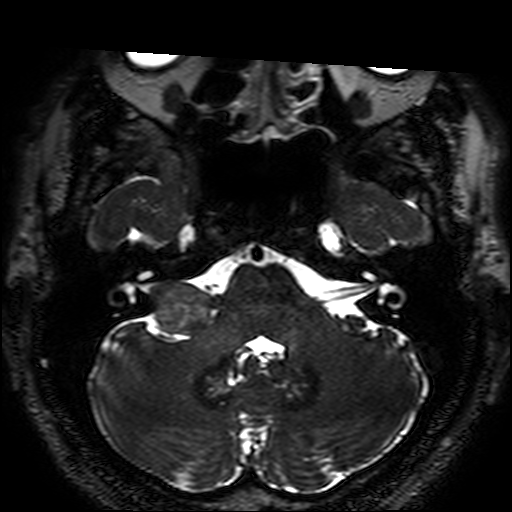
Axial MRI of the internal auditory canals at 3 T in a male patient, from routine clinical care. The patient's right is on the left of the image.
Heavily T2-weighted image, slice 37/75 from the bottom; slice spacing 0.5 mm.
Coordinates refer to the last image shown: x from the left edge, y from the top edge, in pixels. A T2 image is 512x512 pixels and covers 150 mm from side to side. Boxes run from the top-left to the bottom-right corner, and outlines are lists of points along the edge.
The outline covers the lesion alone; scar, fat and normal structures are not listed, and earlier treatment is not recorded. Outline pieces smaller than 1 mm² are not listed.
Right acoustic neuroma (vestibular schwannoma): outline (x=153, y=285), (x=151, y=296), (x=155, y=301), (x=156, y=317), (x=166, y=332), (x=196, y=333), (x=204, y=329), (x=217, y=314), (x=216, y=301), (x=196, y=284), (x=171, y=281). It measures 21 x 16 mm on this slice (longest diameter and the width at right angles to it). Its signal is lower than that of CSF on this sequence.
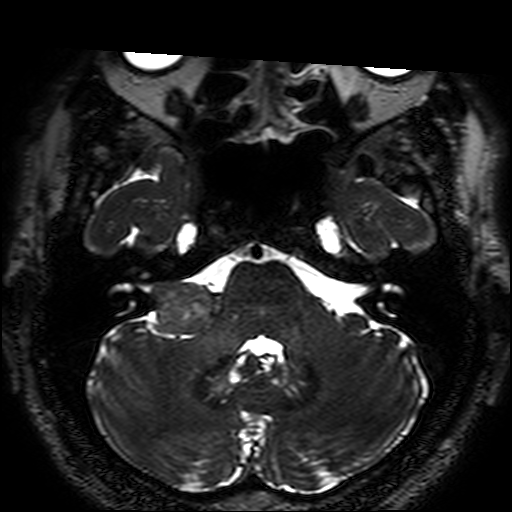
Slice 39 of 75.
The tumor on this image: outline (x=154, y=285), (x=152, y=295), (x=157, y=301), (x=157, y=316), (x=162, y=329), (x=172, y=333), (x=189, y=334), (x=206, y=328), (x=213, y=313), (x=213, y=294), (x=206, y=286), (x=180, y=281), (x=161, y=281). It measures 20 x 18 mm on this slice (longest diameter and the width at right angles to it). Compared with the bright fluid it appears gray.
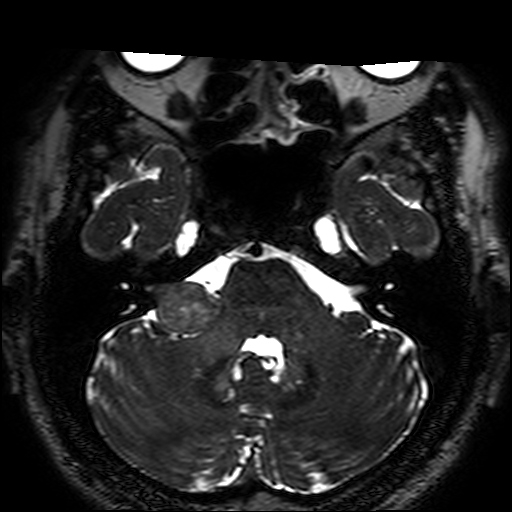
Slice 41 of 75.
The tumor on this image: outline (x=152, y=290), (x=157, y=299), (x=158, y=317), (x=169, y=329), (x=177, y=332), (x=197, y=332), (x=205, y=329), (x=215, y=322), (x=221, y=312), (x=221, y=302), (x=209, y=296), (x=201, y=285), (x=192, y=282), (x=159, y=285). It measures 21 x 15 mm on this slice (longest diameter and the width at right angles to it).
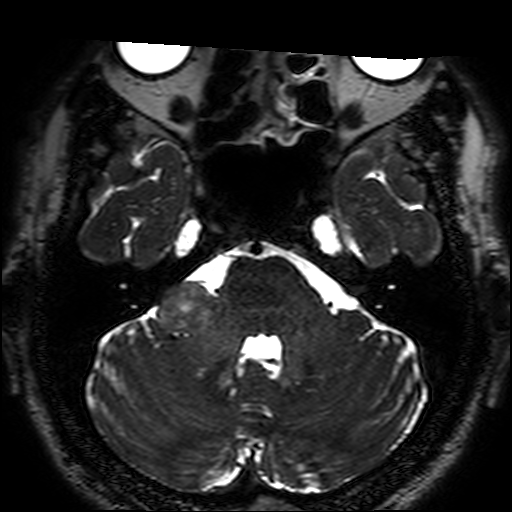
Slice 43 of 75.
The tumor on this image: outline (x=202, y=284), (x=192, y=281), (x=180, y=282), (x=166, y=293), (x=159, y=307), (x=159, y=317), (x=168, y=329), (x=175, y=332), (x=199, y=329), (x=206, y=326), (x=214, y=317), (x=213, y=309), (x=217, y=304), (x=217, y=299), (x=209, y=295). It measures 18 x 15 mm on this slice (longest diameter and the width at right angles to it). It is darker than the cerebrospinal fluid.
The tumor is at its widest on slice 41: 21 x 15 mm. Over all slices it is 16 mm tall, with a volume of 2.3 cm³.